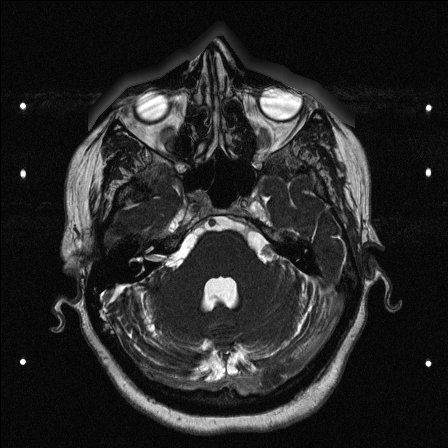
Stereotactic planning MRI (1.5 T), axial, 67-year-old woman. Standard radiological display.
Slice 40 of 80, CISS (1.5 mm spacing, numbered from below).
Findings:
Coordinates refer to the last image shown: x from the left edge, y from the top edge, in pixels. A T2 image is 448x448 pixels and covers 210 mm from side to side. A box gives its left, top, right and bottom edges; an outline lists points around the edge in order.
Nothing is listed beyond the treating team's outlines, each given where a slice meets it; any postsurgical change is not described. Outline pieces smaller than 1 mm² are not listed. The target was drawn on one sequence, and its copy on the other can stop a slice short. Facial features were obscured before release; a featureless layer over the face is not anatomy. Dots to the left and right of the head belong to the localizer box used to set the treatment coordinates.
Acoustic neuroma (vestibular schwannoma) on the left, box {"x1": 262, "y1": 245, "x2": 275, "y2": 259}. On this slice it is 7.4 mm along its longest axis and 5.2 mm across. Compared with the bright fluid it appears gray.
Impression:
This level passes through the upper part of the tumor, which is 9 mm tall in all.